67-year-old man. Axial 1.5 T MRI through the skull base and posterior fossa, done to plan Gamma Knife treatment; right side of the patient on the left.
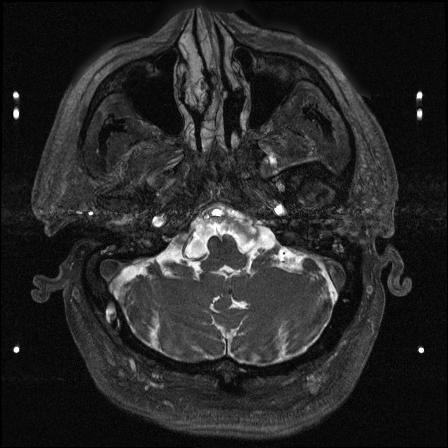
High-resolution T2-weighted (CISS), slice 8 of 80 (counted upward, 1.5 mm apart).
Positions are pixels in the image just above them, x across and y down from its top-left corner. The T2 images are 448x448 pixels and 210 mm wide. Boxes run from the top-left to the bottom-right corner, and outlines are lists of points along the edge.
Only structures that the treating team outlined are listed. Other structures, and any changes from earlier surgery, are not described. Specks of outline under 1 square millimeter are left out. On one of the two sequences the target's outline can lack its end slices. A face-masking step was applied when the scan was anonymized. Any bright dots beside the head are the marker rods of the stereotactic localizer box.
Right vestibular schwannoma: box x1=172, y1=243, x2=182, y2=248. It measures 4.7 x 1.7 mm on this slice (longest diameter and the width at right angles to it).
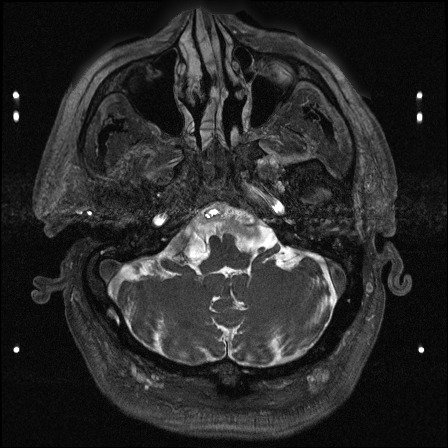
Next slice up, high-resolution T2-weighted (CISS) (9 of 80).
The tumor on this image: outline (x=189, y=239), (x=189, y=251), (x=186, y=253), (x=184, y=253), (x=183, y=251), (x=180, y=250), (x=176, y=252), (x=174, y=252), (x=172, y=248), (x=172, y=243), (x=176, y=237), (x=181, y=236), (x=182, y=235), (x=185, y=235). It measures 9.3 x 8.9 mm on this slice (longest diameter and the width at right angles to it). It is darker than the cerebrospinal fluid.
These levels pass through the lower part of the tumor, which is 22 mm tall in all.